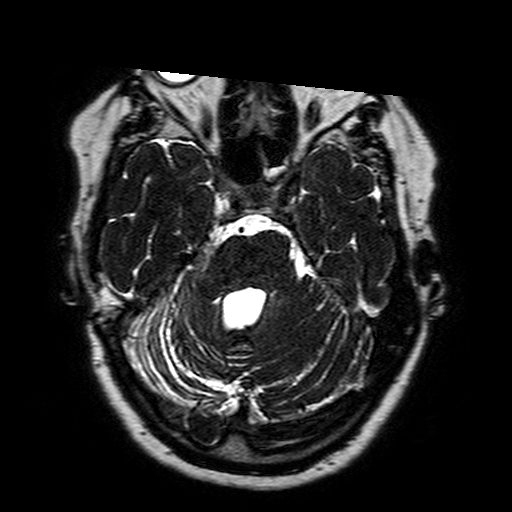
Routine clinical MRI of the inner ear region (axial, 1.5 T), woman; right side of the patient on the left.
Slice 53 of 72, T2-weighted 3D DRIVE (0.6 mm spacing, numbered from below).
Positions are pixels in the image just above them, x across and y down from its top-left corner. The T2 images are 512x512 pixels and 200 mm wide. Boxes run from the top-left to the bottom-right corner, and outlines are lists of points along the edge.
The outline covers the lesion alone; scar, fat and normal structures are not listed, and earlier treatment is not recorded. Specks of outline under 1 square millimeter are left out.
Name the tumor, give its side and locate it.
Vestibular schwannoma (acoustic neuroma) on the right, box left=194, top=251, right=206, bottom=270. Longest in-plane diameter 8.1 mm, perpendicular width 4.8 mm.
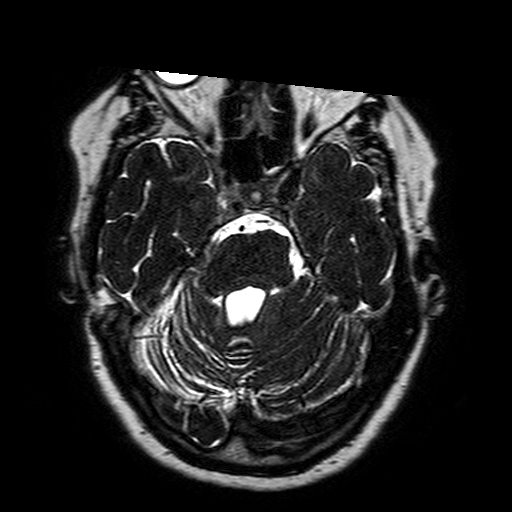
Slice 55 of 72, 1.2 mm higher.
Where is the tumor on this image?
Tumor: box left=196, top=254, right=207, bottom=269. Longest in-plane diameter 6.4 mm, perpendicular width 4.5 mm.
These levels pass through the upper part of the tumor, which is 20 mm tall in all.